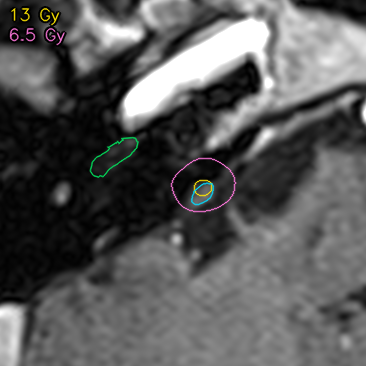
Radiosurgery plan review: outlines and dose lines on magnified axial MRI, field 50 mm wide, radiological orientation. 48-year-old female patient.
Contrast-enhanced T1-weighted 3D gradient-echo, lower part of the target.
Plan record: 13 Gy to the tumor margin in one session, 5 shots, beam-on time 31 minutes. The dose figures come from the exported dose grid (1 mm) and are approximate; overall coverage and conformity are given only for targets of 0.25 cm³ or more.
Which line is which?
The cyan line is the outline of the target, a right vestibular schwannoma. The yellow line is the prescription isodose, 13 Gy, and the pink line is half of it, 6.5 Gy. The green line outlines the right cochlea. The prescription line covers about 54% of the target on this slice. The cochlea lies outside the 6.5 Gy line on this slice.
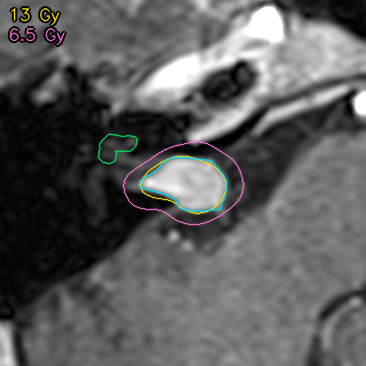
Level of the largest cross-section, contrast-enhanced T1-weighted 3D gradient-echo.
The prescription line covers about 97% of the target on this slice. The cochlea lies outside the 6.5 Gy line on this slice.
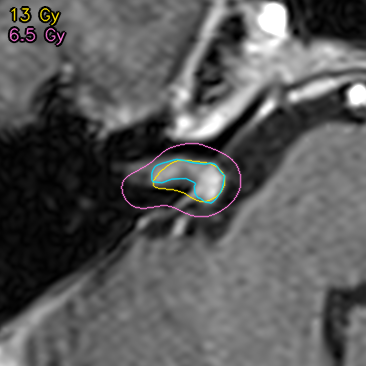
Upper level, contrast-enhanced T1-weighted 3D gradient-echo.
The prescription line covers about 91% of the target on this slice.
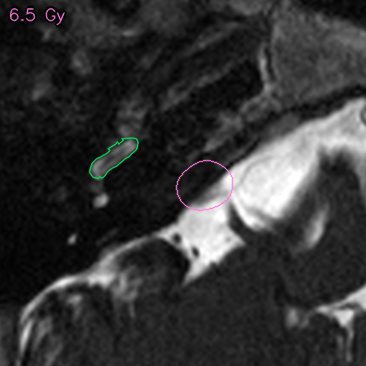
CISS, level of the cochlea.
The cochlea lies outside the 6.5 Gy line on this slice.
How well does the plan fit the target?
Target 0.30 cm³; prescription isodose volume 0.32 cm³; coverage ~93%; selectivity ~0.85; Paddick conformity index ~0.80; gradient index ~2.8; maximum dose ~29 Gy (prescription at the 45% isodose).
Whole-cochlea dose: mean ~1.6 Gy, maximum ~2.5 Gy.